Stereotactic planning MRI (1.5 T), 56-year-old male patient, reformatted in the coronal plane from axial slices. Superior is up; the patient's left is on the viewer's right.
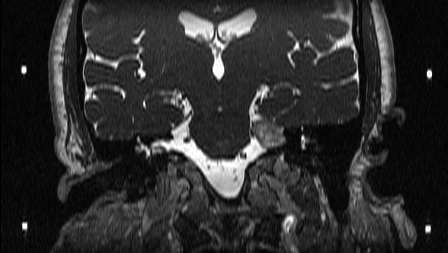
Coronal view 1/3 (anterior first), high-resolution T2-weighted (CISS).
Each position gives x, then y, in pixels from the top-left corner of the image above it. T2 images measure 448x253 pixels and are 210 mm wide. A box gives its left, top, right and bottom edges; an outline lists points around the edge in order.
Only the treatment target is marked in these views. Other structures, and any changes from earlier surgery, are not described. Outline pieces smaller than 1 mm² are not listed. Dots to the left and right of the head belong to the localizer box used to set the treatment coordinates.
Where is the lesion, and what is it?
On the patient's left side there is a vestibular schwannoma: box (x1=254 y1=118 x2=286 y2=148). Transverse 15 mm, craniocaudal 14 mm in this plane. Compared with the bright fluid it appears gray.
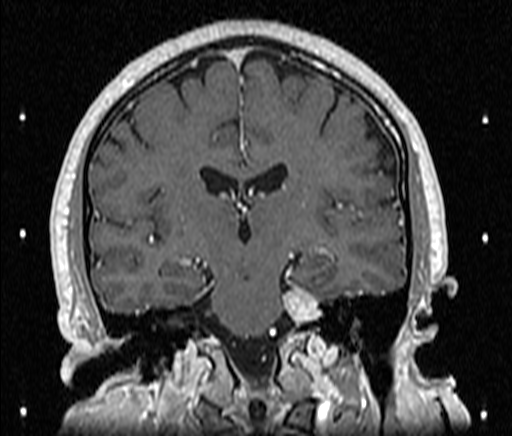
T1-weighted with contrast, same coronal plane.
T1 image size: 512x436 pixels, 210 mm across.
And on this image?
The tumor on this image: box (x1=285 y1=288 x2=321 y2=322). Transverse 15 mm, craniocaudal 14 mm in this plane. The lesion enhances fairly homogeneously.
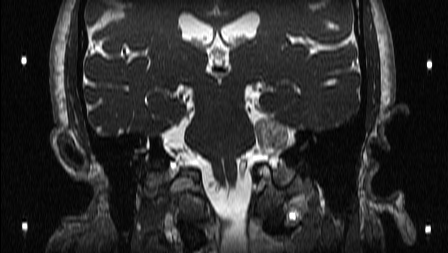
Coronal view 2/3 (anterior first), high-resolution T2-weighted (CISS).
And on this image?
The tumor on this image: box (x1=255 y1=118 x2=288 y2=156). Transverse 15 mm, craniocaudal 18 mm in this plane.
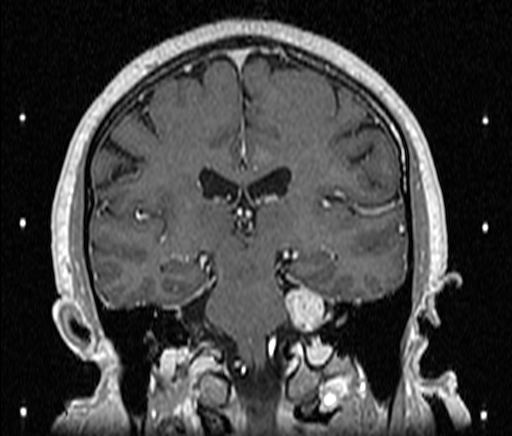
T1-weighted with contrast, same coronal plane.
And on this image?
The tumor on this image: box (x1=286 y1=289 x2=324 y2=331). Transverse 16 mm, craniocaudal 17 mm in this plane.
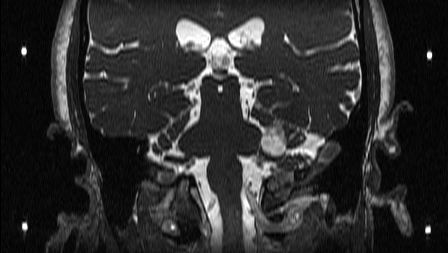
Coronal view 3/3 (anterior first), high-resolution T2-weighted (CISS).
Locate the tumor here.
The tumor on this image: box (x1=261 y1=125 x2=286 y2=156). Transverse 12 mm, craniocaudal 15 mm in this plane.
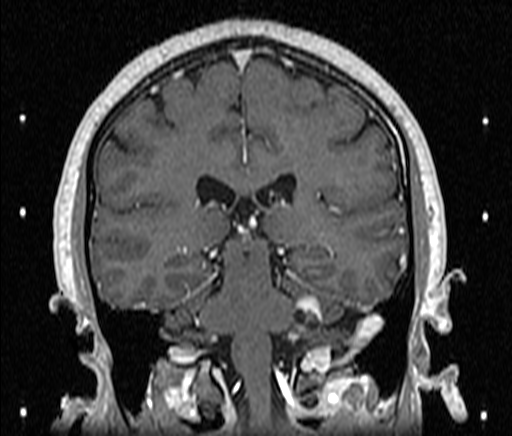
T1-weighted with contrast, same coronal plane.
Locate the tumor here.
The tumor on this image: box (x1=294 y1=297 x2=322 y2=331). Transverse 11 mm, craniocaudal 14 mm in this plane. It is largely non-enhancing inside, a cystic-looking pattern.
From the outlines on all axial T1 slices, the tumor spans 19 mm from side to side, 19 mm from front to back and 18 mm from bottom to top; its volume is 2.6 cm³.